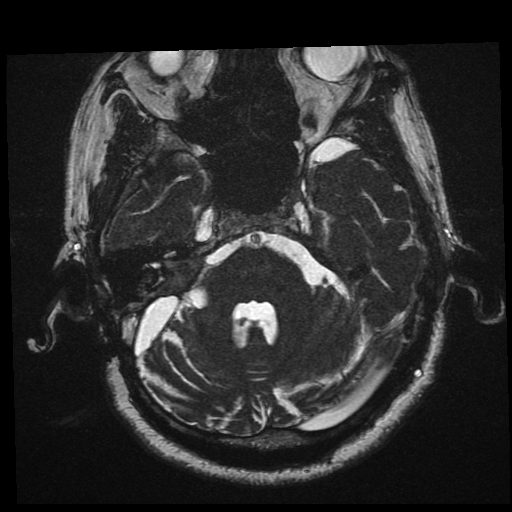
Axial 1.5 T MRI through the temporal bones and posterior fossa of a female patient; standard radiological display.
Slice 47 of 64, FIESTA (0.5 mm spacing, numbered from below).
Findings:
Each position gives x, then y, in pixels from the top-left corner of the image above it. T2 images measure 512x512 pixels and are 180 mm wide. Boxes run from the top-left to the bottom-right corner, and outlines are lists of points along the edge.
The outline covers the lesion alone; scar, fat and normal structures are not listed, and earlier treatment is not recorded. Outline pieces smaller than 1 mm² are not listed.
There is a right-sided vestibular schwannoma (acoustic neuroma), outline [201,259], [187,259], [179,264], [178,267], [172,271], [172,273], [166,279], [166,291], [169,294], [184,294], [189,291], [202,274], [203,261]. Longest in-plane diameter 17 mm, perpendicular width 9.5 mm. Its signal is lower than that of CSF on this sequence.
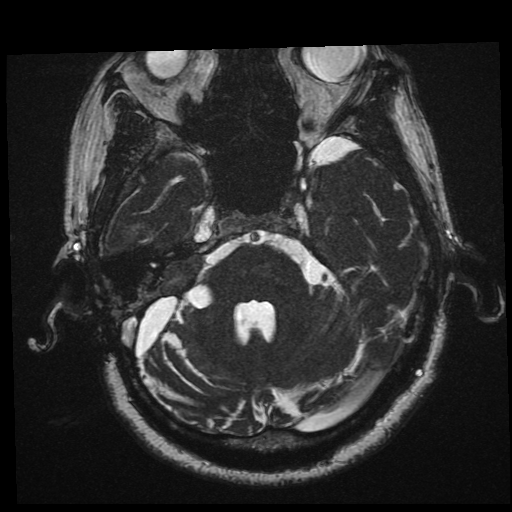
Slice 49 of 64, 1 mm higher.
Tumor: outline [202,258], [200,256], [194,256], [190,259], [176,261], [166,266], [163,270], [163,277], [161,278], [161,292], [166,295], [181,295], [191,289], [197,280], [198,274], [200,273]. Longest in-plane diameter 19 mm, perpendicular width 12 mm. It is darker than the cerebrospinal fluid.
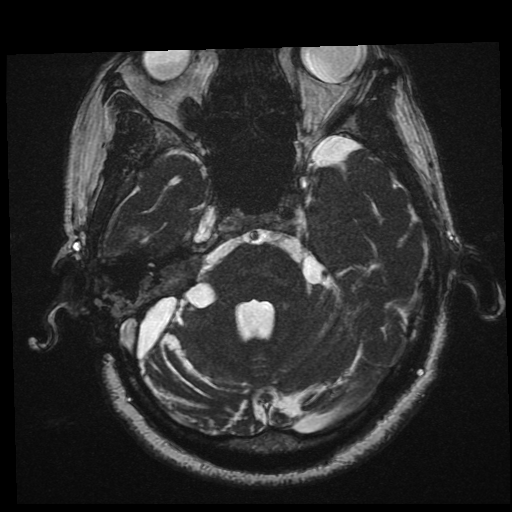
Slice 51 of 64, 1 mm higher.
Tumor: outline [202,258], [200,256], [196,256], [195,258], [184,262], [171,264], [160,272], [160,276], [157,281], [158,290], [164,295], [184,294], [186,289], [196,284], [196,279], [202,266]. Longest in-plane diameter 19 mm, perpendicular width 11 mm.
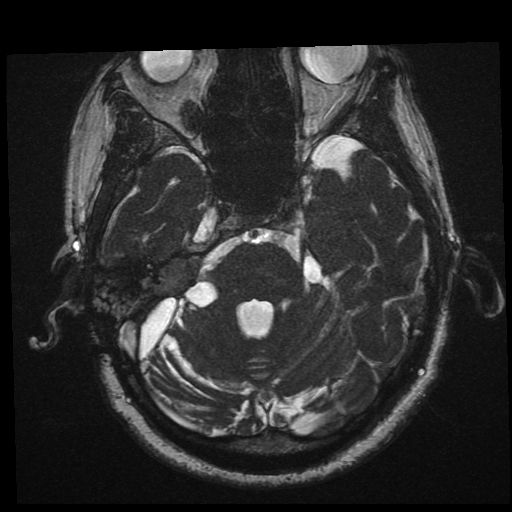
Slice 53 of 64, 1 mm higher.
Tumor: outline [200,260], [197,257], [174,259], [166,264], [160,271], [155,287], [155,293], [161,296], [172,296], [188,289], [194,284], [200,274]. Longest in-plane diameter 20 mm, perpendicular width 12 mm.
Impression:
These levels pass through the middle part of the tumor, which is 12 mm tall in all.